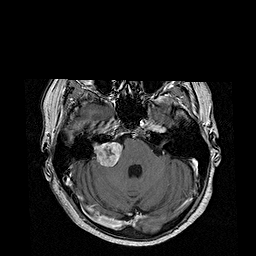
Axial MRI of the internal auditory canals at 1 T in a female patient, from routine clinical care. The patient's right is on the left of the image.
Contrast-enhanced T1-weighted image, slice 24/90 from the bottom; slice spacing 2 mm.
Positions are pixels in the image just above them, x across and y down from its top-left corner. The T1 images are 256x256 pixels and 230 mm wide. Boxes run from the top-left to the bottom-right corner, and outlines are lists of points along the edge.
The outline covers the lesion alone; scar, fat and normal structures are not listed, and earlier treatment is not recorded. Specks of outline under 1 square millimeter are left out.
Right vestibular schwannoma (acoustic neuroma): box [92, 141, 123, 168]. Longest in-plane diameter 29 mm, perpendicular width 28 mm. The enhancement is patchy, and part of the lesion stays darker.
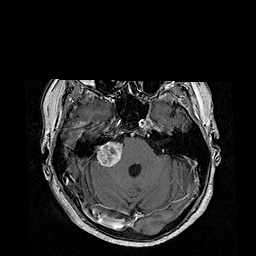
Slice 25 of 90.
Tumor: box [95, 141, 123, 168]. Longest in-plane diameter 28 mm, perpendicular width 26 mm. The enhancement is patchy, and part of the lesion stays darker.
These levels pass through the middle part of the tumor, which is 28 mm tall in all.